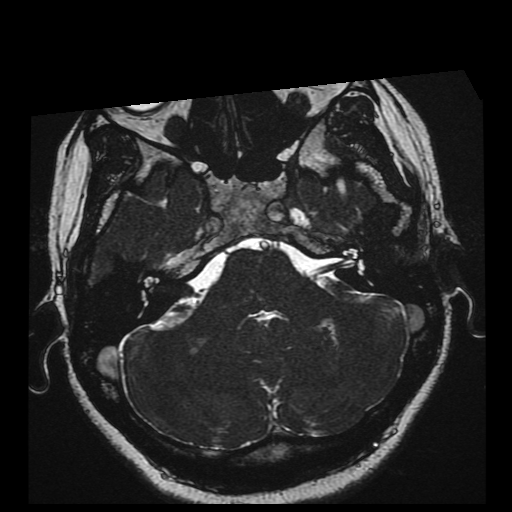
Axial MRI of the internal auditory canals at 1.5 T in a woman, from routine clinical care. The patient's right is on the left of the image.
High-resolution T2-weighted (FIESTA) image, slice 29/64 from the bottom; slice spacing 0.5 mm.
FINDINGS:
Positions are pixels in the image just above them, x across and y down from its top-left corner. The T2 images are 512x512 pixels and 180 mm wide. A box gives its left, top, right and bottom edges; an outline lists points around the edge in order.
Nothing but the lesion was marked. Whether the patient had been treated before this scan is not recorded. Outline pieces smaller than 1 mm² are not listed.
Vestibular schwannoma on the right, outline (153 290), (153 292), (155 294), (159 294), (160 296), (164 296), (166 298), (188 298), (188 297), (194 295), (193 288), (190 287), (189 285), (160 285), (158 287), (154 287), (154 290). On this slice it is 14 mm along its longest axis and 5.4 mm across. It is darker than the cerebrospinal fluid.
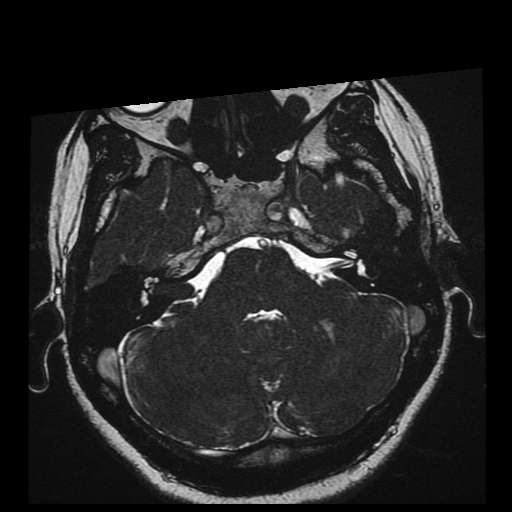
1 mm higher: slice 31/64.
The tumor on this image: outline (195 289), (193 286), (189 285), (188 283), (177 283), (177 284), (157 286), (157 287), (155 287), (154 294), (156 296), (162 296), (164 298), (172 298), (172 299), (183 300), (183 299), (186 299), (190 296), (193 296). On this slice it is 14 mm along its longest axis and 6.1 mm across.
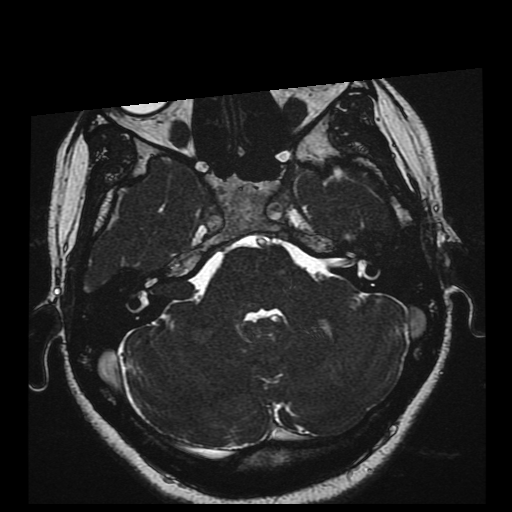
1 mm higher: slice 33/64.
The tumor on this image: outline (195 288), (193 287), (192 284), (188 282), (182 282), (182 281), (166 282), (161 285), (153 286), (153 292), (159 295), (162 295), (165 298), (190 299), (195 294). On this slice it is 15 mm along its longest axis and 7 mm across. It is darker than the cerebrospinal fluid.
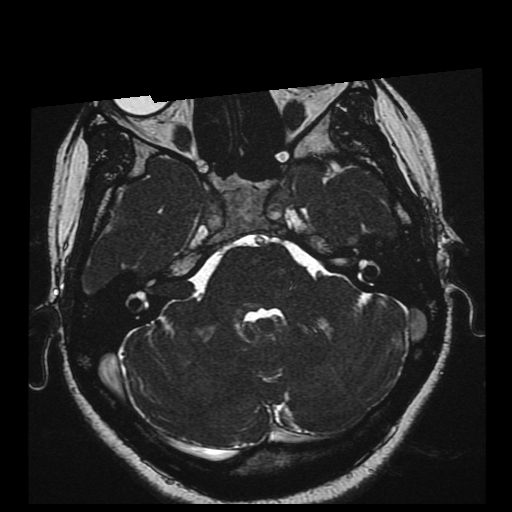
1 mm higher: slice 35/64.
The tumor on this image: outline (194 285), (190 281), (183 280), (177 282), (170 282), (165 285), (157 285), (156 287), (152 287), (152 291), (159 296), (174 299), (186 299), (192 295), (194 291). On this slice it is 15 mm along its longest axis and 6.7 mm across.
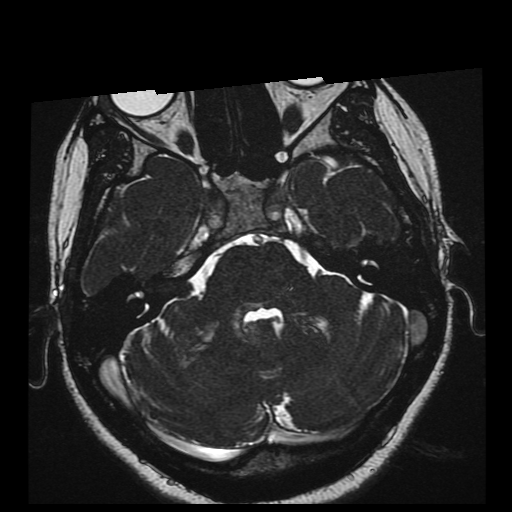
1 mm higher: slice 37/64.
The tumor on this image: outline (153 287), (153 289), (159 294), (167 296), (177 296), (181 298), (186 298), (192 292), (193 289), (192 285), (188 284), (187 282), (164 282), (160 285), (155 285). On this slice it is 14 mm along its longest axis and 5.7 mm across. Its signal is lower than that of CSF on this sequence.
IMPRESSION:
These levels pass through most of a right vestibular schwannoma that spans 5.5 mm from bottom to top.